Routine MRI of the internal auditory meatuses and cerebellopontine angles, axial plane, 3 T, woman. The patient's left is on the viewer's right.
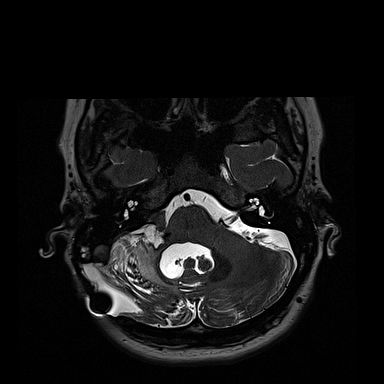
Slice 26 of 60, heavily T2-weighted (0.5 mm spacing, numbered from below).
Findings:
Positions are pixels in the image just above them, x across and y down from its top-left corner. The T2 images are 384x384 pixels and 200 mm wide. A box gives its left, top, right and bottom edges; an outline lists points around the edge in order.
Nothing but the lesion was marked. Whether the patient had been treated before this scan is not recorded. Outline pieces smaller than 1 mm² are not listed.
There is a right-sided acoustic neuroma (vestibular schwannoma), outline [144,215], [144,217], [143,217], [144,221], [147,223], [150,223], [150,224], [154,224], [156,229], [159,232], [162,232], [165,229], [165,226], [166,226], [165,211], [160,211], [157,213]. It measures 13 x 11 mm on this slice (longest diameter and the width at right angles to it). It is darker than the cerebrospinal fluid.
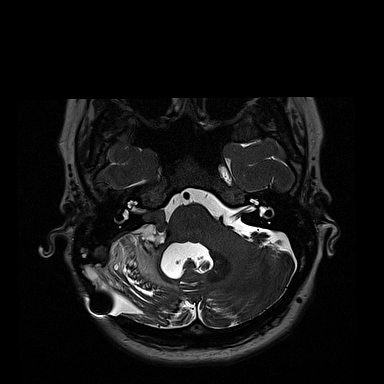
Slice 28 of 60, 1 mm higher.
Tumor: outline [146,212], [142,216], [142,219], [146,223], [155,224], [155,228], [158,230], [158,232], [163,233], [166,230], [166,214], [165,214], [164,210], [158,209], [156,211]. It measures 14 x 12 mm on this slice (longest diameter and the width at right angles to it). Compared with the bright fluid it appears gray.
Summary:
These levels pass through the middle part of the tumor, which is 20 mm tall in all.